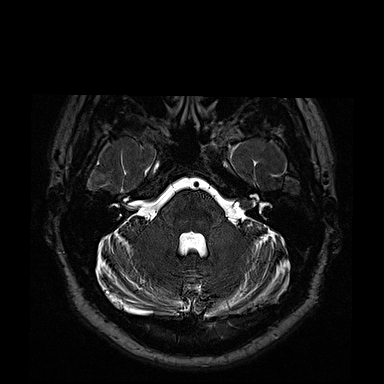
Routine clinical MRI of the inner ear region (axial, 3 T), man; right side of the patient on the left.
Slice 30 of 56, T2-weighted 3D SPACE (0.6 mm spacing, numbered from below).
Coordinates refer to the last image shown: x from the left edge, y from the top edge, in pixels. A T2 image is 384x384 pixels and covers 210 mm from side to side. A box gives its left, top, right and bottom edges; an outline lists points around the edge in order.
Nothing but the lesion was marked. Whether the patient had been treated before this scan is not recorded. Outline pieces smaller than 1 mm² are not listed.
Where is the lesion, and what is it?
Vestibular schwannoma on the left, outline (x=242, y=198), (x=241, y=202), (x=240, y=202), (x=241, y=208), (x=243, y=208), (x=243, y=209), (x=251, y=208), (x=253, y=205), (x=253, y=202), (x=246, y=199), (x=246, y=198). On this slice it is 7.4 mm along its longest axis and 6.8 mm across. It is darker than the cerebrospinal fluid.
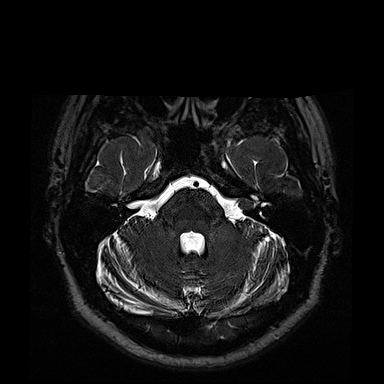
Slice 32 of 56, 1.1 mm higher.
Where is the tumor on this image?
The tumor on this image: outline (x=239, y=199), (x=239, y=202), (x=240, y=202), (x=239, y=207), (x=242, y=210), (x=249, y=211), (x=254, y=207), (x=254, y=202), (x=252, y=200), (x=249, y=200), (x=246, y=198), (x=240, y=198). On this slice it is 9.2 mm along its longest axis and 7.3 mm across. Compared with the bright fluid it appears gray.
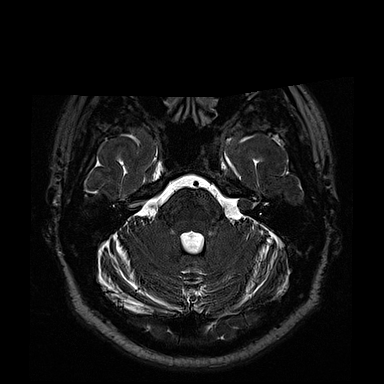
Slice 34 of 56, 1.1 mm higher.
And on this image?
The tumor on this image: outline (x=240, y=198), (x=238, y=201), (x=238, y=205), (x=237, y=205), (x=240, y=208), (x=240, y=211), (x=249, y=211), (x=253, y=206), (x=253, y=202), (x=250, y=201), (x=249, y=199), (x=246, y=199), (x=246, y=198). On this slice it is 8.9 mm along its longest axis and 8 mm across. Its signal is lower than that of CSF on this sequence.
The tumor is at its widest on slice 32: 9.2 x 7.3 mm. Over all slices it is 7.1 mm tall, with a volume of 0.22 cm³.